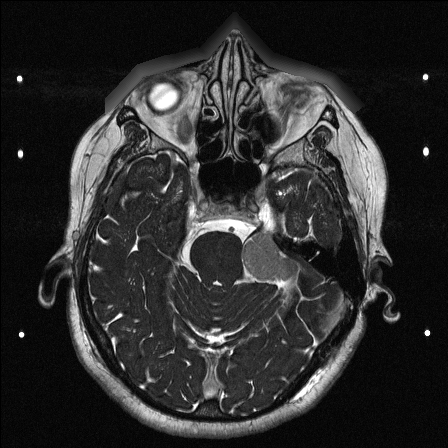
MRI through the posterior fossa, axial plane, 1.5 T. 75-year-old female patient; planning study for stereotactic radiosurgery. Anterior is up and the patient's left is on the viewer's right.
CISS image, slice 37/80 from the bottom; slice spacing 1.5 mm.
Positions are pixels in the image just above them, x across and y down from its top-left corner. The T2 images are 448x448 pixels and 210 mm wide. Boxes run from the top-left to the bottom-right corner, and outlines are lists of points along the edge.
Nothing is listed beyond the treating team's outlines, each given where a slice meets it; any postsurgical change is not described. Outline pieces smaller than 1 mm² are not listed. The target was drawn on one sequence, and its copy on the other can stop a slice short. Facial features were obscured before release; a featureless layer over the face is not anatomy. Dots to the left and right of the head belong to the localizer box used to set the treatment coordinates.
Acoustic neuroma (vestibular schwannoma) on the left, outline [286,282], [277,278], [271,283], [256,282], [245,272], [242,260], [242,253], [247,240], [264,232], [269,236], [284,259], [289,263], [290,273]. On this slice it is 27 mm along its longest axis and 20 mm across. Compared with the bright fluid it appears gray.
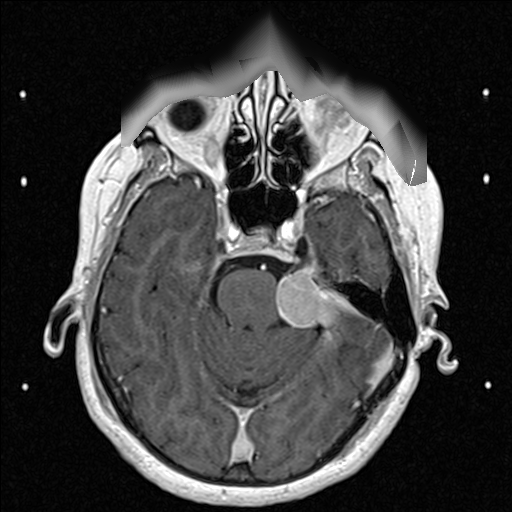
The matching T1-weighted with contrast slice (46 of 120).
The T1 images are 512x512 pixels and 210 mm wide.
Schwannoma, outline [331,310], [330,321], [327,325], [322,325], [317,321], [311,327], [293,327], [279,314], [276,302], [279,282], [284,276], [304,270], [324,300], [328,301]. On this slice it is 26 mm along its longest axis and 20 mm across. It enhances strongly and fairly evenly.
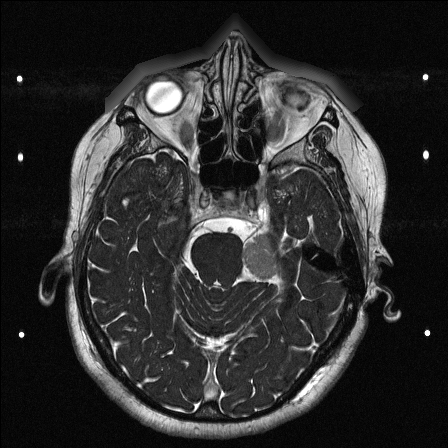
Next slice up, CISS (38 of 80).
Schwannoma, outline [277,279], [271,281], [256,281], [246,274], [242,260], [243,247], [247,240], [263,236], [270,240], [280,265], [280,273]. On this slice it is 23 mm along its longest axis and 18 mm across. Compared with the bright fluid it appears gray.
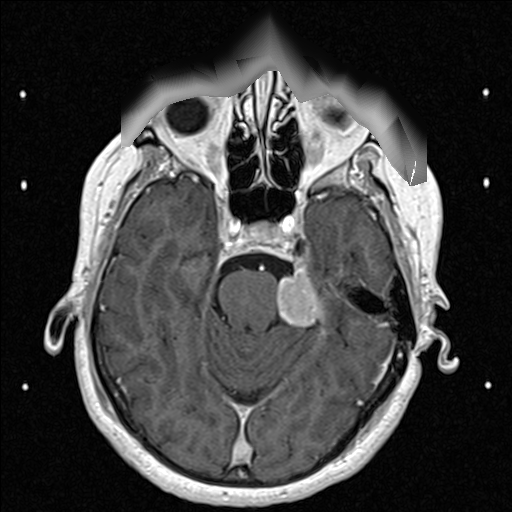
The matching T1-weighted with contrast slice (47 of 120).
Schwannoma, outline [283,278], [299,275], [307,278], [317,309], [314,323], [305,327], [290,324], [280,316], [277,296], [279,285]. On this slice it is 22 mm along its longest axis and 18 mm across.
These levels pass through the upper part of the tumor, which is 24 mm tall in all.